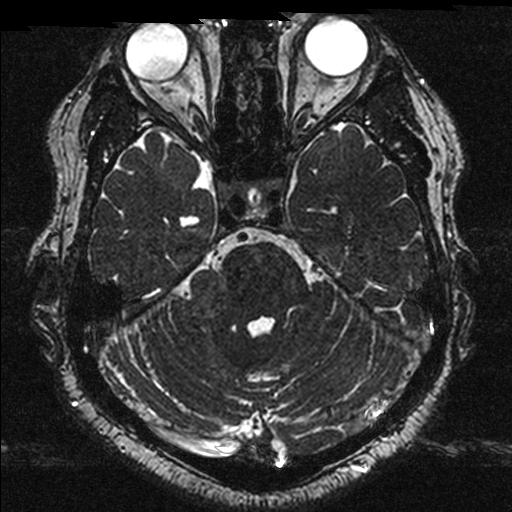
Axial MRI of the internal auditory canals at 1.5 T in a man, from routine clinical care. The patient's right is on the left of the image.
Thin-slice T2-weighted, slice 34 of 40 (counted upward, 0.8 mm apart).
FINDINGS:
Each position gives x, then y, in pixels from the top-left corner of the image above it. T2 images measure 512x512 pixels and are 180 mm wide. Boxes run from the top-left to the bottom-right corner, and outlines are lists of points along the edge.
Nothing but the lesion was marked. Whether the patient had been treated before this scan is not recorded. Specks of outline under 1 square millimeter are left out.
Vestibular schwannoma on the right, outline (198, 271), (193, 274), (191, 281), (190, 301), (197, 314), (202, 317), (213, 318), (225, 312), (228, 302), (227, 288), (224, 280), (211, 270). It measures 17 x 15 mm on this slice (longest diameter and the width at right angles to it). Compared with the bright fluid it appears gray.
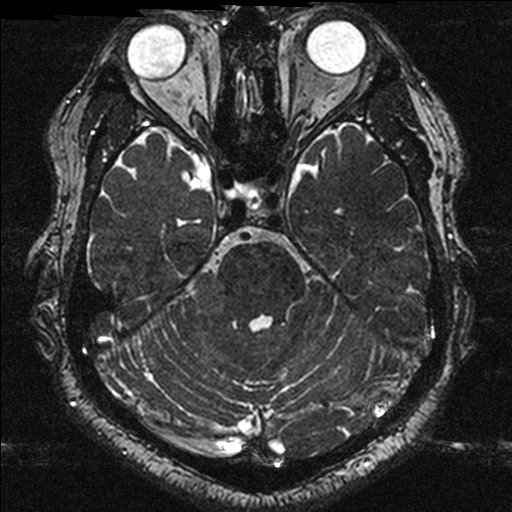
Slice 36 of 40, 1.5 mm higher.
The tumor on this image: outline (203, 273), (198, 275), (196, 278), (196, 292), (198, 297), (198, 307), (200, 309), (209, 309), (216, 306), (220, 298), (220, 285), (219, 282), (216, 280), (215, 276), (213, 275), (213, 273). It measures 13 x 10 mm on this slice (longest diameter and the width at right angles to it). Compared with the bright fluid it appears gray.
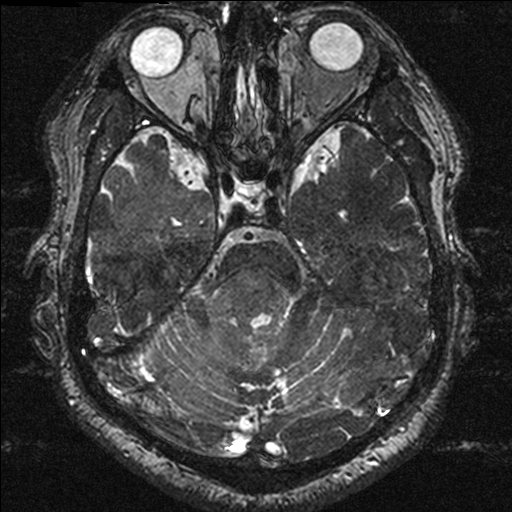
Slice 38 of 40, 1.5 mm higher.
The tumor on this image: box [203, 276, 215, 294]. It measures 6.6 x 5.5 mm on this slice (longest diameter and the width at right angles to it). This slice clips the upper edge of the tumor.
Summary:
These levels pass through the upper part of a right vestibular schwannoma that spans 20 mm from bottom to top.